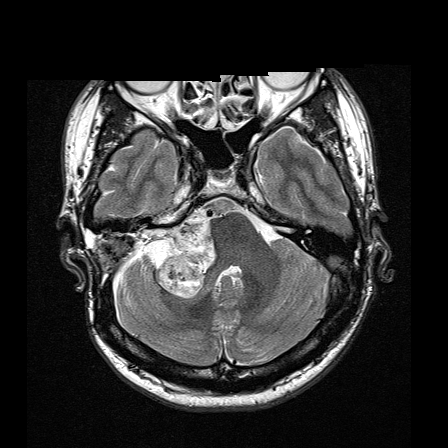
Axial 3 T MRI through the temporal bones and posterior fossa of a male patient; standard radiological display.
T2-weighted, slice 12 of 20 (counted upward, 2.2 mm apart).
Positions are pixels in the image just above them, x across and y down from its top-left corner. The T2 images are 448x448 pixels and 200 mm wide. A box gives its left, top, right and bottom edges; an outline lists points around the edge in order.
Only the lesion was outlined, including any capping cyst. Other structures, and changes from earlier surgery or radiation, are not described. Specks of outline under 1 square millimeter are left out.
Right vestibular schwannoma: outline (202 209), (192 213), (172 230), (149 229), (144 233), (152 238), (145 247), (145 254), (155 279), (179 299), (194 297), (215 266), (217 252), (211 221). Longest in-plane diameter 41 mm, perpendicular width 34 mm.
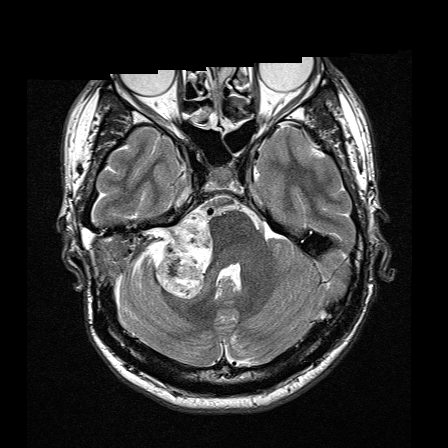
2.2 mm higher: slice 13/20.
The tumor on this image: outline (202 211), (188 214), (181 223), (171 228), (151 228), (144 233), (157 237), (147 252), (151 255), (159 282), (165 290), (184 299), (195 298), (203 290), (201 283), (214 259), (210 225). Longest in-plane diameter 40 mm, perpendicular width 33 mm.
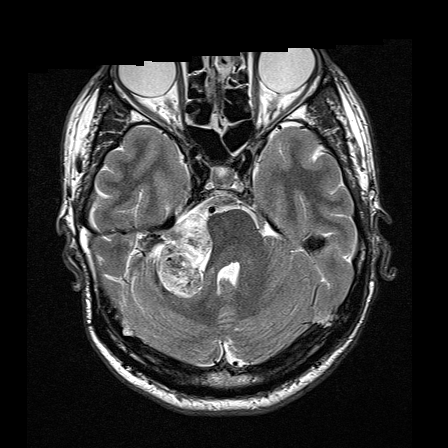
2.2 mm higher: slice 14/20.
The tumor on this image: outline (201 214), (187 215), (168 231), (158 230), (158 235), (163 238), (163 247), (157 263), (158 275), (164 287), (178 297), (191 297), (197 293), (208 268), (213 240), (209 223). Longest in-plane diameter 38 mm, perpendicular width 26 mm.
Right vestibular schwannoma, 41 x 34 mm at its widest on T2, 29 mm craniocaudally; volume 13.7 cm³.